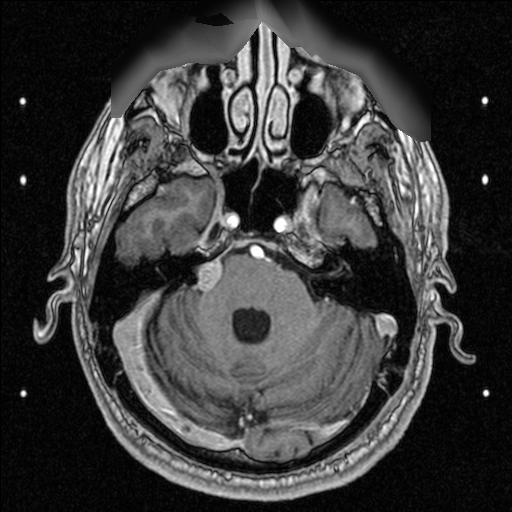
MRI through the posterior fossa, axial plane, 1.5 T. 56-year-old man; planning study for stereotactic radiosurgery. Anterior is up and the patient's left is on the viewer's right.
Slice 35 of 120, contrast-enhanced T1-weighted MPRAGE (1.5 mm spacing, numbered from below).
Findings:
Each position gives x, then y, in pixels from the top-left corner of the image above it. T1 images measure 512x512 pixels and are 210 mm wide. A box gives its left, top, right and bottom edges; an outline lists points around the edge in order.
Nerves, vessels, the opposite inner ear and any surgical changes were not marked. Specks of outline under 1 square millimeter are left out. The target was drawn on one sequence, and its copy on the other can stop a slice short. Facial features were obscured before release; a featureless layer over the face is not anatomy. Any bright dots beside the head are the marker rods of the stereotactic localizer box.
On the patient's right side there is an acoustic neuroma (vestibular schwannoma): outline [200,289], [197,285], [199,281], [199,271], [201,266], [206,263], [214,260], [220,262], [223,269], [222,275], [214,288], [209,292], [204,291]. Longest in-plane diameter 14 mm, perpendicular width 9.5 mm. It enhances strongly and fairly evenly.
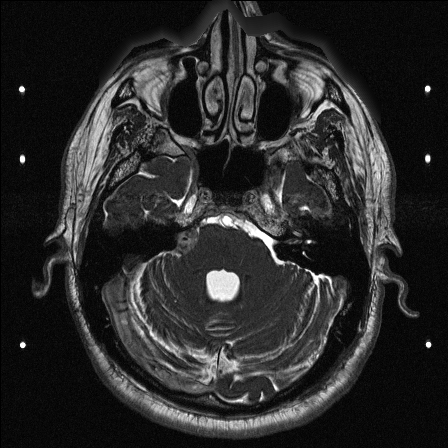
Heavily T2-weighted 3D CISS image at about the same level (slice 21 of 80).
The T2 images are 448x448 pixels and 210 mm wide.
The tumor on this image: outline [195,230], [197,236], [197,241], [190,252], [186,255], [181,254], [177,252], [175,249], [177,246], [177,237], [180,233], [184,230], [190,229]. Longest in-plane diameter 13 mm, perpendicular width 9.1 mm. It is darker than the cerebrospinal fluid.
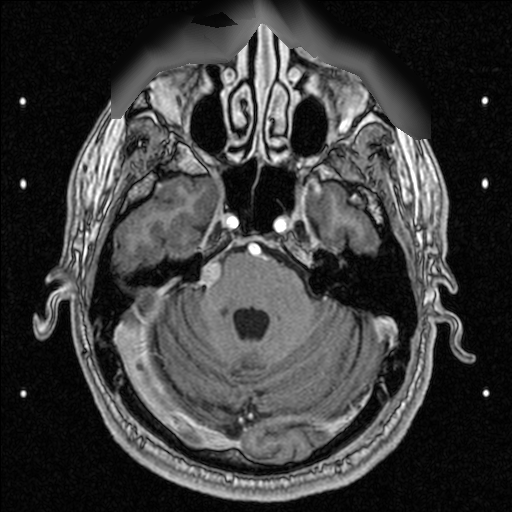
Next slice up, contrast-enhanced T1-weighted MPRAGE (36 of 120).
The tumor on this image: outline [219,263], [220,265], [221,270], [219,279], [211,287], [207,287], [206,285], [201,284], [199,282], [201,279], [204,266], [211,261]. Longest in-plane diameter 11 mm, perpendicular width 8 mm.
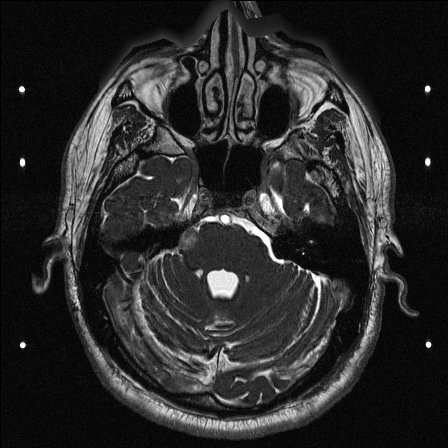
Heavily T2-weighted 3D CISS image at about the same level (slice 22 of 80).
The tumor on this image: outline [194,232], [196,237], [194,244], [186,251], [183,250], [182,248], [179,248], [178,246], [182,237], [182,234], [188,230]. Longest in-plane diameter 10 mm, perpendicular width 7 mm.
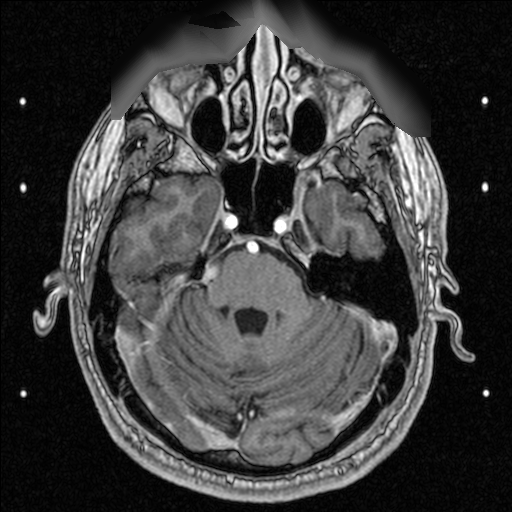
Next slice up, contrast-enhanced T1-weighted MPRAGE (37 of 120).
The tumor on this image: outline [203,282], [202,280], [206,270], [212,266], [217,267], [218,270], [217,276], [210,280], [206,284]. Longest in-plane diameter 8.6 mm, perpendicular width 4.9 mm. The lesion enhances. This slice clips the upper edge of the tumor.
Impression:
These levels pass through the upper part of a right acoustic neuroma (vestibular schwannoma) that spans 14 mm from bottom to top.